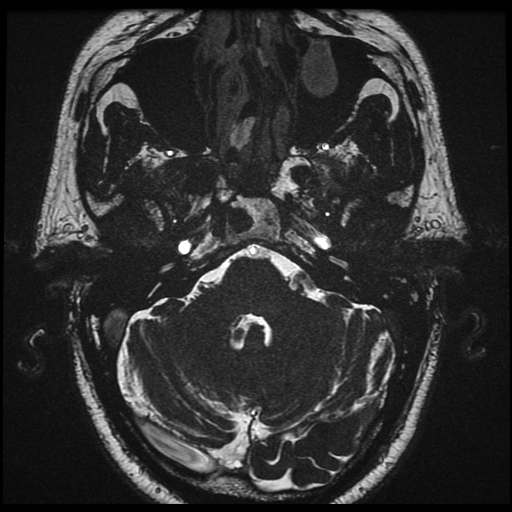
Axial 1.5 T MRI through the temporal bones and posterior fossa of a man; standard radiological display.
Slice 27 of 64, heavily T2-weighted 3D FIESTA (0.5 mm spacing, numbered from below).
FINDINGS:
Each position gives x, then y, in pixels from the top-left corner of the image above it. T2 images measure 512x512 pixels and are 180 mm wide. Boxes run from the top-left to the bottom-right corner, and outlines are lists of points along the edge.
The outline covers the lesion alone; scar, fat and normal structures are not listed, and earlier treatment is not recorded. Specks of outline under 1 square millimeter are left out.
Left acoustic neuroma (vestibular schwannoma): box left=293, top=273, right=313, bottom=290. On this slice it is 8 mm along its longest axis and 5.2 mm across. The tumor's outline begins on this slice and continues upward.
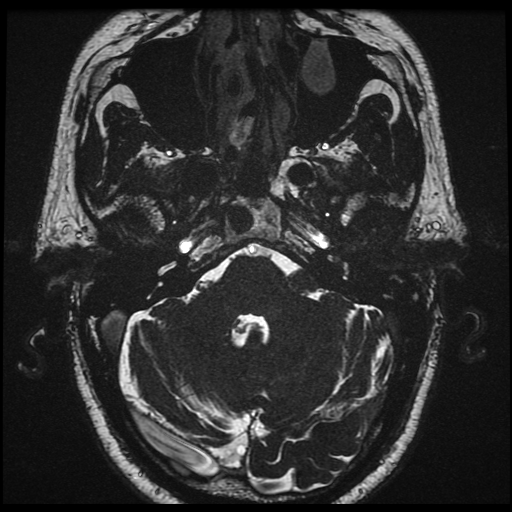
Slice 29 of 64, 1 mm higher.
Schwannoma, outline [289, 274], [288, 283], [297, 292], [312, 292], [318, 287], [318, 281], [314, 277], [312, 277], [309, 273], [304, 272], [303, 270], [297, 270], [296, 272], [293, 272], [293, 273]. On this slice it is 11 mm along its longest axis and 7.9 mm across. It is darker than the cerebrospinal fluid.
IMPRESSION:
These levels pass through the lower part of the tumor, which is 10 mm tall in all.